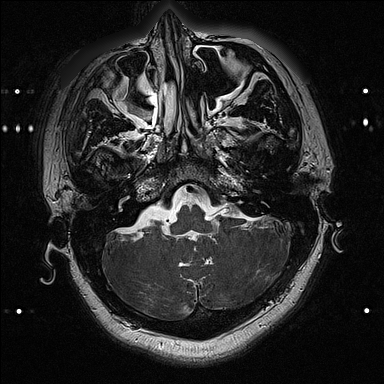
Stereotactic planning MRI (1.5 T), axial, 39-year-old female patient. Standard radiological display.
High-resolution T2-weighted image, slice 15/40 from the bottom; slice spacing 1.5 mm.
FINDINGS:
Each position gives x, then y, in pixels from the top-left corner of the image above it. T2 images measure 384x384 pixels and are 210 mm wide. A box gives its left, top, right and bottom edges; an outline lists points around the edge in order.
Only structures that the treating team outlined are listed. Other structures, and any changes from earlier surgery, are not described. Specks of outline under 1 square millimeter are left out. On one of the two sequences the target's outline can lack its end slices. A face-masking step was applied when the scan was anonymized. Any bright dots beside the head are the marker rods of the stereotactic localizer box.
Left vestibular schwannoma (acoustic neuroma): outline (237, 216), (232, 216), (228, 213), (228, 208), (230, 206), (232, 205), (238, 209), (239, 211). It measures 6.8 x 5.4 mm on this slice (longest diameter and the width at right angles to it). Compared with the bright fluid it appears gray.
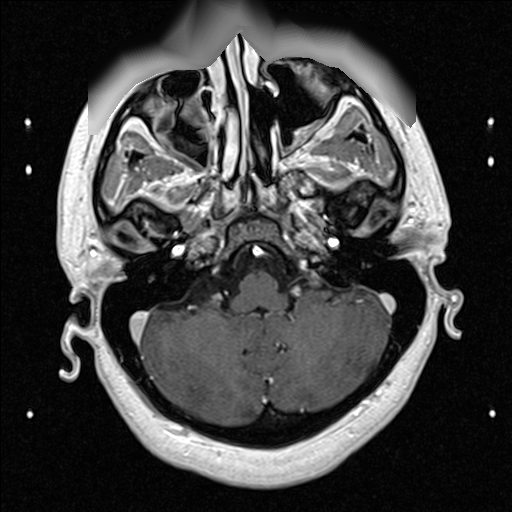
Nearly the same level, post-gadolinium T1-weighted, slice 32/120.
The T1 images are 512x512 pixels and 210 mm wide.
Schwannoma, box [310, 277, 319, 285]. It measures 4 x 3.2 mm on this slice (longest diameter and the width at right angles to it). This slice clips the lower edge of the tumor.
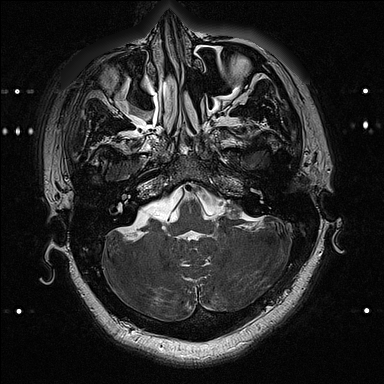
High-resolution T2-weighted, one slice higher (16/40).
Schwannoma, outline (240, 218), (236, 219), (231, 219), (226, 216), (222, 205), (226, 202), (232, 201), (239, 204), (242, 210). It measures 12 x 9.4 mm on this slice (longest diameter and the width at right angles to it). Compared with the bright fluid it appears gray.
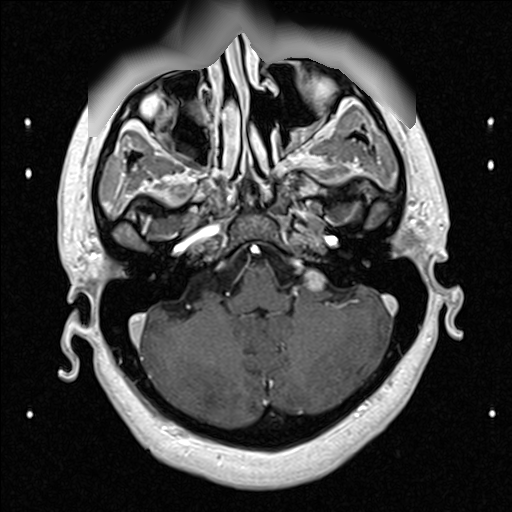
Nearly the same level, post-gadolinium T1-weighted, slice 33/120.
Schwannoma, outline (304, 276), (307, 270), (309, 270), (314, 270), (322, 275), (326, 280), (324, 283), (322, 290), (316, 291), (312, 291), (307, 288). It measures 10 x 8.4 mm on this slice (longest diameter and the width at right angles to it). It enhances strongly and fairly evenly.
IMPRESSION:
These levels pass through the lower part of a left vestibular schwannoma (acoustic neuroma) that spans 16 mm from bottom to top.